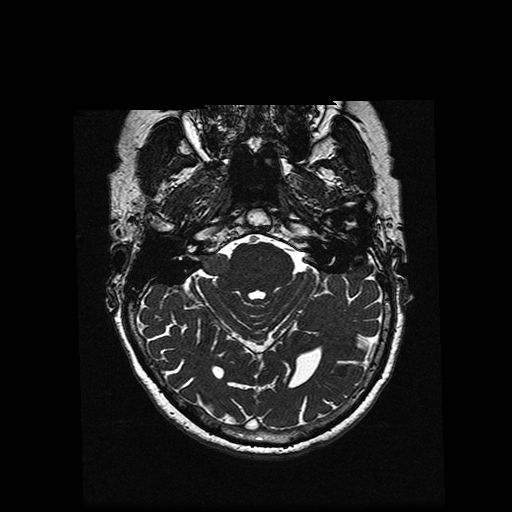
Routine MRI of the internal auditory meatuses and cerebellopontine angles, axial plane, 1.5 T, female patient. The patient's left is on the viewer's right.
Slice 80 of 144, FIESTA (0.4 mm spacing, numbered from below).
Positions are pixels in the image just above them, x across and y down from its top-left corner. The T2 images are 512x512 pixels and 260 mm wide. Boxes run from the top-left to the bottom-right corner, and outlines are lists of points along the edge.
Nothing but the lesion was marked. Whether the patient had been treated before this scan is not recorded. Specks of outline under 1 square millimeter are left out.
Vestibular schwannoma on the right, box {"x1": 196, "y1": 254, "x2": 231, "y2": 276}. On this slice it is 19 mm along its longest axis and 13 mm across. It is darker than the cerebrospinal fluid.
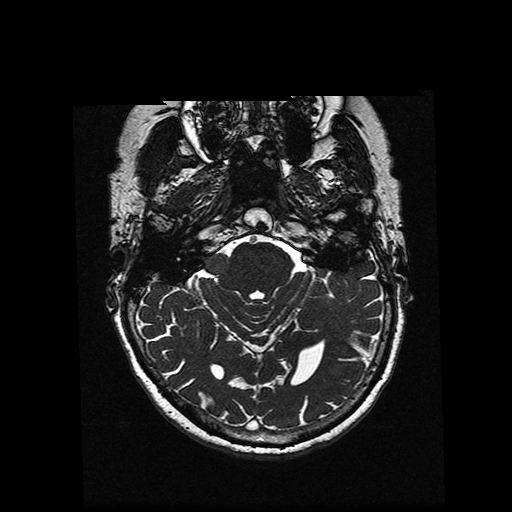
1.2 mm higher: slice 83/144.
Schwannoma, box {"x1": 201, "y1": 253, "x2": 231, "y2": 275}. On this slice it is 16 mm along its longest axis and 12 mm across. It is darker than the cerebrospinal fluid.
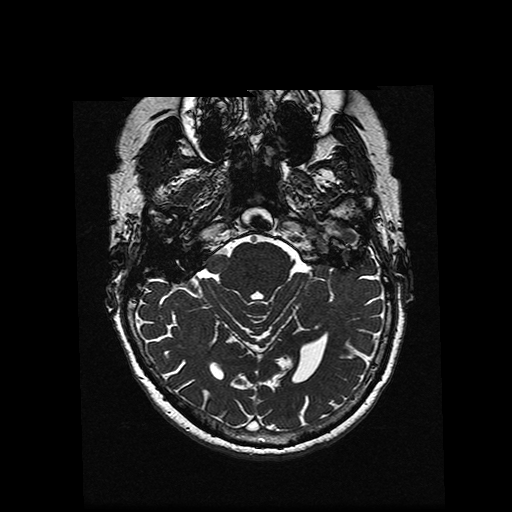
1.2 mm higher: slice 86/144.
Schwannoma, box {"x1": 206, "y1": 255, "x2": 231, "y2": 274}. On this slice it is 13 mm along its longest axis and 10 mm across. Compared with the bright fluid it appears gray.
These levels pass through the middle part of the tumor, which is 14 mm tall in all.